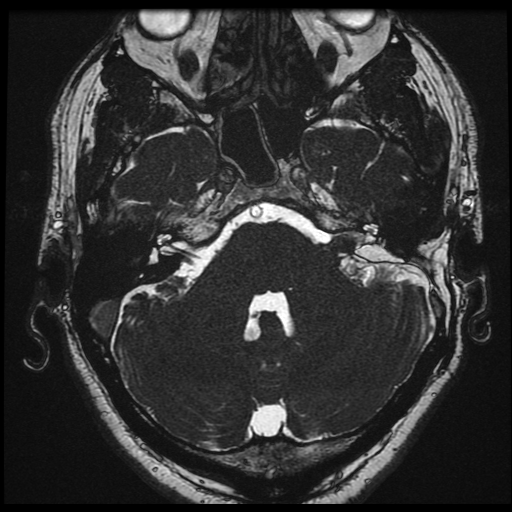
Axial 1.5 T MRI through the temporal bones and posterior fossa of a male patient; standard radiological display.
Heavily T2-weighted 3D FIESTA image, slice 32/64 from the bottom; slice spacing 0.5 mm.
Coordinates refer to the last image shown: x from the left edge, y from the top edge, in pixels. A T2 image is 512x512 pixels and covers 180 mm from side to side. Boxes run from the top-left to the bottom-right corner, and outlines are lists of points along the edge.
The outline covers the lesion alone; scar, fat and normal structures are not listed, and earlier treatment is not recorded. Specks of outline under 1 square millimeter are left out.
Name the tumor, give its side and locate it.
Left vestibular schwannoma: outline (356 238), (352 238), (349 235), (338 235), (337 237), (334 237), (329 243), (325 243), (323 245), (323 251), (326 254), (326 257), (335 264), (339 264), (341 260), (350 257), (356 251), (356 246), (357 246). Longest in-plane diameter 12 mm, perpendicular width 9.8 mm. Compared with the bright fluid it appears gray.
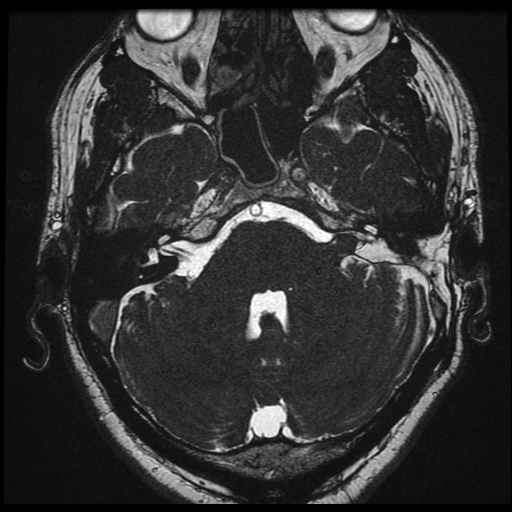
1 mm higher: slice 34/64.
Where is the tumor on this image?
Schwannoma, outline (356 235), (337 234), (328 243), (317 243), (317 248), (324 258), (332 262), (334 265), (339 265), (339 263), (344 257), (353 254), (356 250), (358 244), (358 237). Longest in-plane diameter 15 mm, perpendicular width 11 mm.
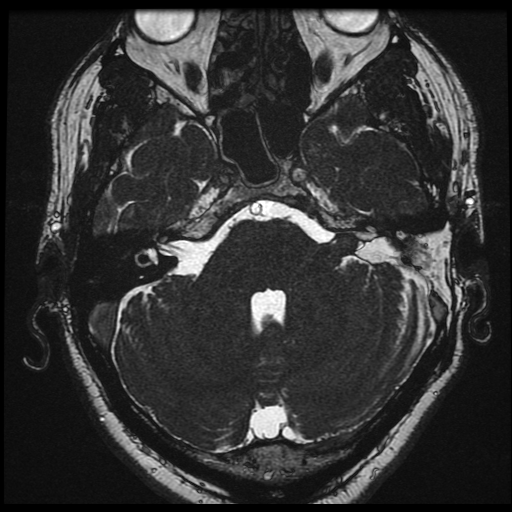
1 mm higher: slice 36/64.
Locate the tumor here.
Schwannoma, outline (355 235), (347 233), (335 235), (331 241), (318 246), (317 257), (324 264), (333 268), (339 265), (343 257), (346 255), (350 255), (356 251), (358 247), (358 238). Longest in-plane diameter 16 mm, perpendicular width 10 mm.
Largest axial size 16 x 10 mm, craniocaudal extent 13 mm, volume 0.87 cm³ (from the T2 outlines on all slices).